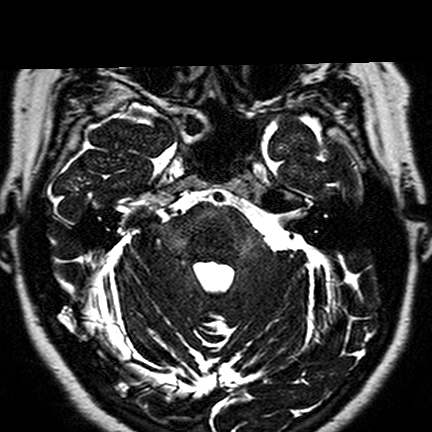
Axial MRI of the internal auditory canals at 1.5 T in a female patient, from routine clinical care. The patient's right is on the left of the image.
High-resolution T2-weighted (DRIVE), slice 45 of 72 (counted upward, 0.6 mm apart).
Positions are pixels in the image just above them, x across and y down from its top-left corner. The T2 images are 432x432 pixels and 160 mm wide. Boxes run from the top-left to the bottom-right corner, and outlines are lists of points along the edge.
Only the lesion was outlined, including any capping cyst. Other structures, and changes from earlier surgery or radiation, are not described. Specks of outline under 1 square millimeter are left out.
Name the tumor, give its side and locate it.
Acoustic neuroma (vestibular schwannoma) on the right, outline (x=128, y=215), (x=128, y=220), (x=125, y=223), (x=125, y=227), (x=138, y=228), (x=141, y=231), (x=142, y=240), (x=151, y=241), (x=153, y=238), (x=165, y=233), (x=165, y=228), (x=163, y=227), (x=162, y=221), (x=158, y=217), (x=158, y=214), (x=153, y=213), (x=146, y=206), (x=137, y=206). It measures 15 x 12 mm on this slice (longest diameter and the width at right angles to it). Its signal is lower than that of CSF on this sequence.
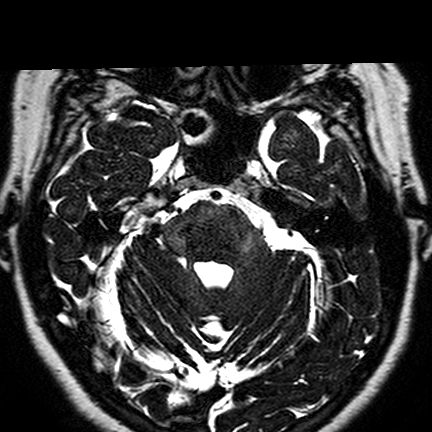
Slice 47 of 72, 1.2 mm higher.
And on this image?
Tumor: outline (x=146, y=219), (x=143, y=224), (x=143, y=232), (x=147, y=232), (x=149, y=234), (x=149, y=236), (x=153, y=239), (x=160, y=238), (x=160, y=236), (x=164, y=233), (x=164, y=227), (x=161, y=225), (x=161, y=218), (x=160, y=217), (x=153, y=217), (x=152, y=219). It measures 8.7 x 8.4 mm on this slice (longest diameter and the width at right angles to it). Compared with the bright fluid it appears gray.
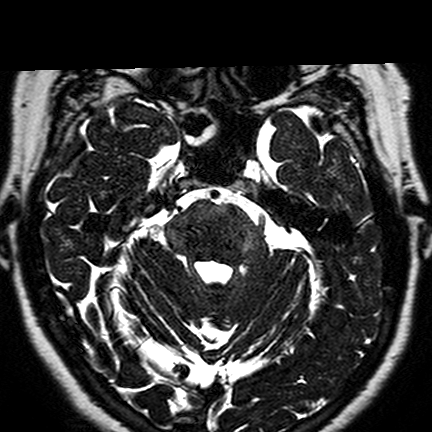
Slice 49 of 72, 1.2 mm higher.
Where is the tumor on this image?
Tumor: box x1=150, y1=224, x2=162, y2=242. It measures 6.8 x 4.1 mm on this slice (longest diameter and the width at right angles to it). This is the highest slice with a tumor outline.
These levels pass through the upper part of the tumor, which is 15 mm tall in all.